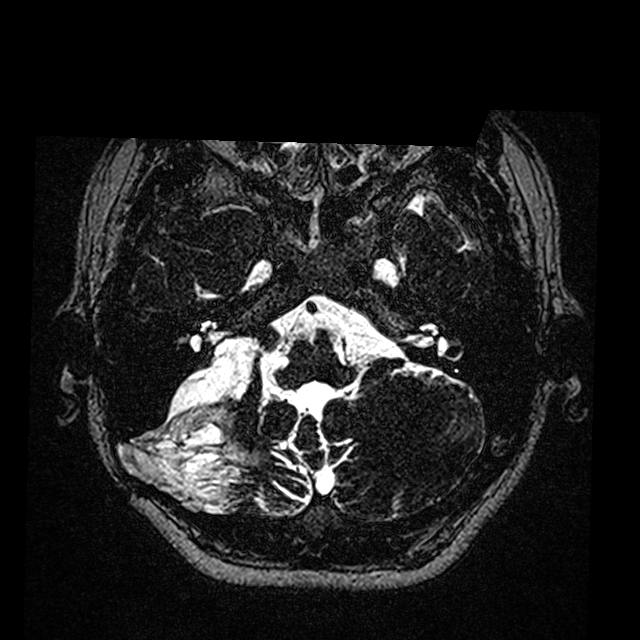
Routine MRI of the internal auditory meatuses and cerebellopontine angles, axial plane, 1.5 T, man. The patient's left is on the viewer's right.
T2-weighted 3D SPACE image, slice 30/72 from the bottom; slice spacing 0.6 mm.
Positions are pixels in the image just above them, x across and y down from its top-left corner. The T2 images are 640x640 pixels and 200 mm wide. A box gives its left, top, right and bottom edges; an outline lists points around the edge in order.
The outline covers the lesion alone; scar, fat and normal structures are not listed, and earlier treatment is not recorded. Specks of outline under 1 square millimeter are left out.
Acoustic neuroma (vestibular schwannoma) on the right, box {"x1": 256, "y1": 327, "x2": 279, "y2": 350}. It measures 7.6 x 7.5 mm on this slice (longest diameter and the width at right angles to it). Its signal is lower than that of CSF on this sequence.
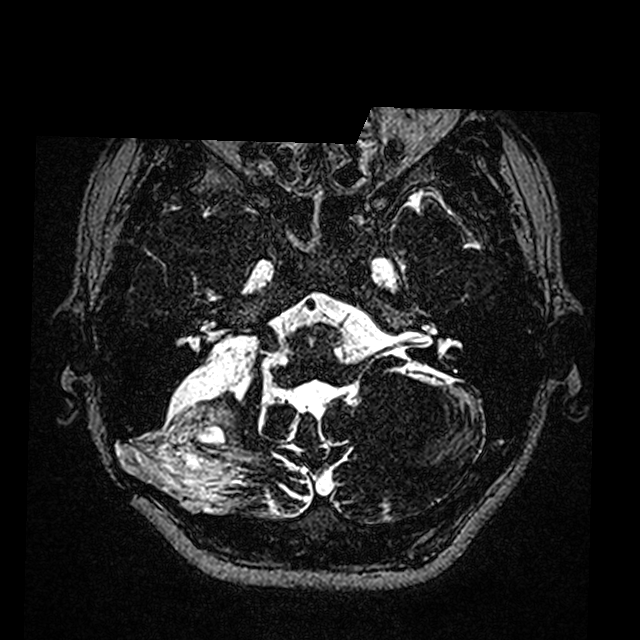
1.2 mm higher: slice 32/72.
Tumor: box {"x1": 256, "y1": 325, "x2": 278, "y2": 352}. It measures 9.6 x 6.5 mm on this slice (longest diameter and the width at right angles to it).
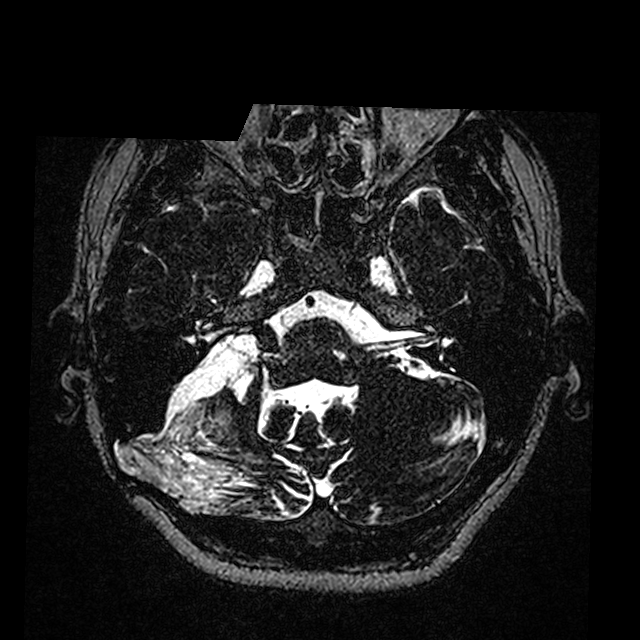
1.2 mm higher: slice 34/72.
Tumor: box {"x1": 251, "y1": 325, "x2": 278, "y2": 351}. It measures 11 x 6.7 mm on this slice (longest diameter and the width at right angles to it).
These levels pass through the lower part of a right acoustic neuroma (vestibular schwannoma) that spans 13 mm from bottom to top.